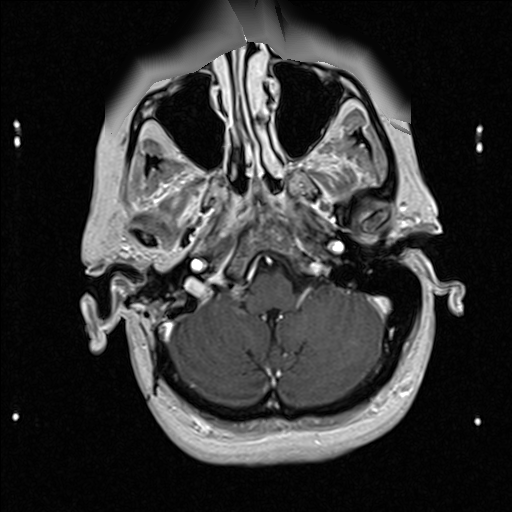
Stereotactic planning MRI (1.5 T), axial, 54-year-old woman. Standard radiological display.
Contrast-enhanced T1-weighted, slice 28 of 120 (counted upward, 1.5 mm apart).
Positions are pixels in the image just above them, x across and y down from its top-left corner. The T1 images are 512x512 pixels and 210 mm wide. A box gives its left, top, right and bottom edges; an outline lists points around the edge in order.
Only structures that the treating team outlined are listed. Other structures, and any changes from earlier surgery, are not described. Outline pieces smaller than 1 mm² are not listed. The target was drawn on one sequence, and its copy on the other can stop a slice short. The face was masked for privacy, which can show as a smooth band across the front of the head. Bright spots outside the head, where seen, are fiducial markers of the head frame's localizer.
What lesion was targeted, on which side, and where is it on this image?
Right vestibular schwannoma: box {"left": 232, "top": 286, "right": 242, "bottom": 296}. On this slice it is 4.9 mm along its longest axis and 3.5 mm across. It is bright after contrast. This slice clips the lower edge of the tumor.
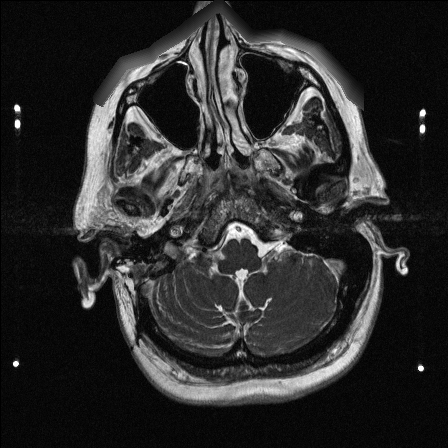
The matching thin-slice T2-weighted CISS slice (28 of 80).
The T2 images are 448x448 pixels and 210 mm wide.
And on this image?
Schwannoma, box {"left": 205, "top": 249, "right": 215, "bottom": 259}. On this slice it is 5.2 mm along its longest axis and 4 mm across.
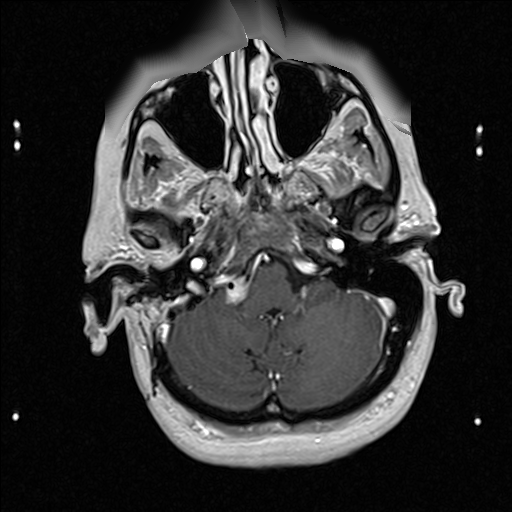
Next slice up, contrast-enhanced T1-weighted (29 of 120).
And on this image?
Schwannoma, box {"left": 226, "top": 277, "right": 249, "bottom": 303}. On this slice it is 13 mm along its longest axis and 9.3 mm across. It is bright after contrast.
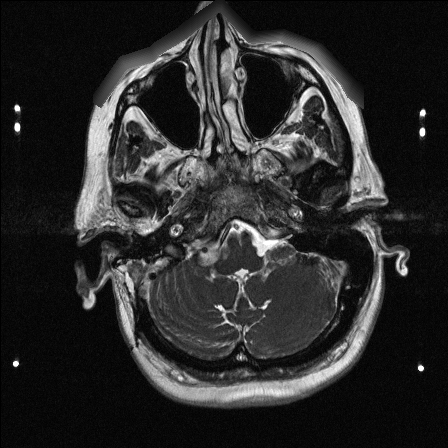
The matching thin-slice T2-weighted CISS slice (29 of 80).
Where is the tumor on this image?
Schwannoma, box {"left": 200, "top": 241, "right": 220, "bottom": 265}. On this slice it is 13 mm along its longest axis and 9.4 mm across. Compared with the bright fluid it appears gray.
These levels pass through the lower part of a right vestibular schwannoma that spans 22 mm from bottom to top.